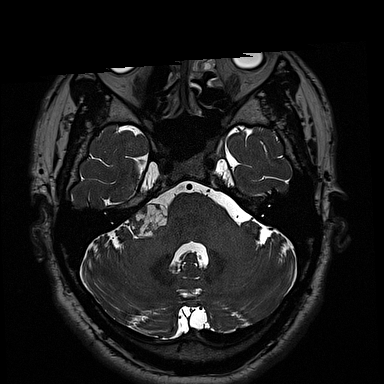
Axial MRI of the internal auditory canals at 3 T in a man, from routine clinical care. The patient's right is on the left of the image.
Heavily T2-weighted, slice 37 of 60 (counted upward, 0.5 mm apart).
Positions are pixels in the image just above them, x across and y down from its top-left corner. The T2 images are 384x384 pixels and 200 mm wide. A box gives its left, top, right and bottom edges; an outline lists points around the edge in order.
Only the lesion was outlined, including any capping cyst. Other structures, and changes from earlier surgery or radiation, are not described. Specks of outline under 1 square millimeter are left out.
On the patient's right side there is an acoustic neuroma (vestibular schwannoma): box (x1=129 y1=203 x2=168 y2=240). Longest in-plane diameter 23 mm, perpendicular width 18 mm. Its signal is lower than that of CSF on this sequence.
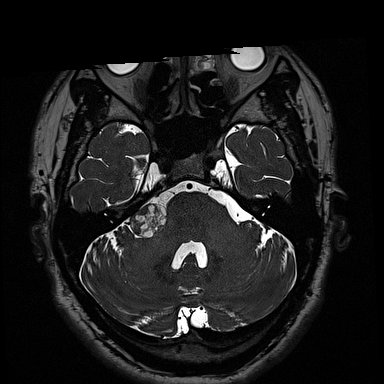
Slice 39 of 60.
Tumor: box (x1=129 y1=203 x2=167 y2=238). Longest in-plane diameter 22 mm, perpendicular width 17 mm.
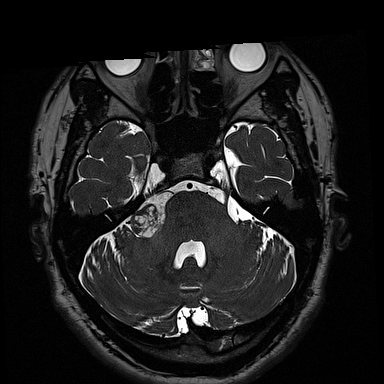
Slice 41 of 60.
Tumor: box (x1=130 y1=204 x2=166 y2=238). Longest in-plane diameter 20 mm, perpendicular width 16 mm.
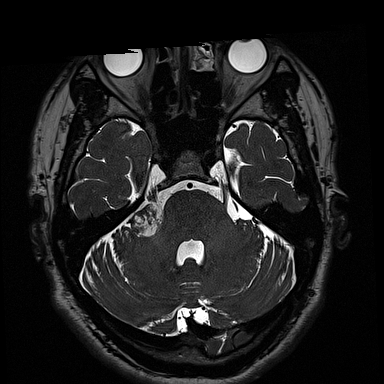
Slice 43 of 60.
Tumor: box (x1=131 y1=204 x2=163 y2=237). Longest in-plane diameter 19 mm, perpendicular width 16 mm. Compared with the bright fluid it appears gray.
These levels pass through the middle part of a right acoustic neuroma (vestibular schwannoma) that spans 20 mm from bottom to top.